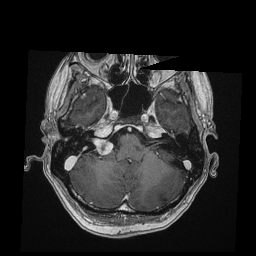
Axial MRI of the internal auditory canals at 1.5 T in a female patient, from routine clinical care. The patient's right is on the left of the image.
Post-gadolinium T1-weighted image, slice 32/116 from the bottom; slice spacing 1.5 mm.
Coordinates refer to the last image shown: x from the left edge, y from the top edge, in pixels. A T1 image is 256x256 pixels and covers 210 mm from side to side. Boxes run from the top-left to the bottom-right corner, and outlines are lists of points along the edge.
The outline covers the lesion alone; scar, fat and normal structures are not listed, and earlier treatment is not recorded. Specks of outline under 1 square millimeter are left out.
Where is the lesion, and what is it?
There is a right-sided acoustic neuroma (vestibular schwannoma), outline [87,137], [87,140], [91,141], [95,145], [96,150], [99,155], [106,156], [111,153], [111,151], [113,149], [113,143], [111,143], [105,139], [94,138], [94,137], [93,138], [88,138]. On this slice it is 24 mm along its longest axis and 14 mm across. The enhancement is patchy, and part of the lesion stays darker.
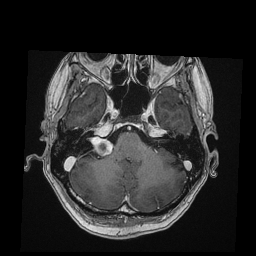
Slice 33 of 116.
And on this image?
Schwannoma, outline [87,138], [87,140], [90,141], [90,143], [94,146], [93,150], [99,156], [104,157], [104,156], [108,156], [108,155], [112,154], [113,144], [109,140], [101,139], [100,136], [94,136], [94,137]. On this slice it is 24 mm along its longest axis and 15 mm across.
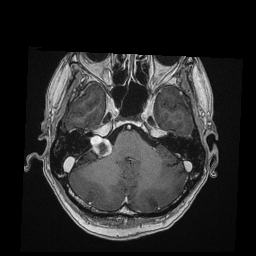
Slice 34 of 116.
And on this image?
Schwannoma, outline [92,136], [90,138], [91,149], [94,153], [96,153], [97,157], [102,159], [102,158], [105,158], [105,157], [109,156], [113,151], [113,144], [109,141], [109,139], [104,139], [99,135]. On this slice it is 22 mm along its longest axis and 18 mm across. The enhancement is patchy, and part of the lesion stays darker.
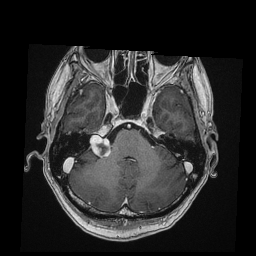
Slice 35 of 116.
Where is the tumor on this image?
Schwannoma, outline [92,135], [89,140], [92,152], [97,157], [103,158], [103,159], [110,156], [110,154], [111,154], [110,141], [107,138], [103,139], [100,135]. On this slice it is 22 mm along its longest axis and 17 mm across. The enhancement is patchy, and part of the lesion stays darker.
The tumor is at its widest on slice 33: 24 x 15 mm. Over all slices it is 18 mm tall, with a volume of 2.8 cm³.